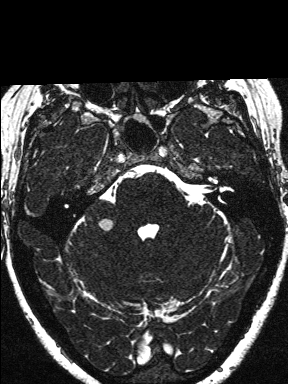
Axial MRI of the internal auditory canals at 1.5 T in a female patient, from routine clinical care. The patient's right is on the left of the image.
Heavily T2-weighted 3D CISS image, slice 36/64 from the bottom; slice spacing 0.7 mm.
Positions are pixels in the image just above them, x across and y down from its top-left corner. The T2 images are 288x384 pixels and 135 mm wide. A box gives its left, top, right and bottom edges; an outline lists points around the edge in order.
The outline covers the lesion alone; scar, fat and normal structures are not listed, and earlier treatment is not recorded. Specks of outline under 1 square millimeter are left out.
On the patient's right side there is an acoustic neuroma (vestibular schwannoma): box {"left": 86, "top": 200, "right": 117, "bottom": 236}. Longest in-plane diameter 18 mm, perpendicular width 16 mm. Compared with the bright fluid it appears gray.
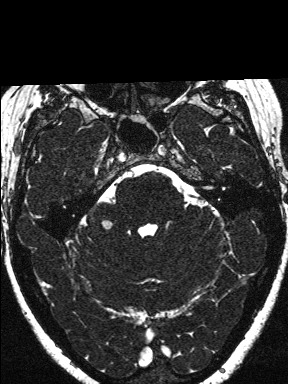
Slice 38 of 64, 1.4 mm higher.
Schwannoma, box {"left": 87, "top": 202, "right": 118, "bottom": 235}. Longest in-plane diameter 16 mm, perpendicular width 16 mm. Its signal is lower than that of CSF on this sequence.
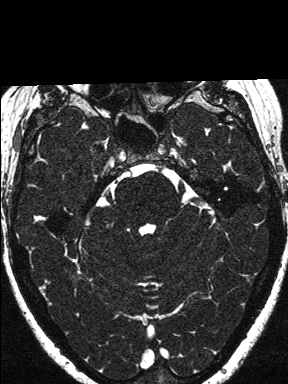
Slice 40 of 64, 1.4 mm higher.
Schwannoma, box {"left": 90, "top": 207, "right": 114, "bottom": 234}. Longest in-plane diameter 14 mm, perpendicular width 12 mm.
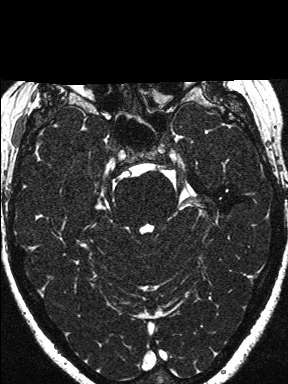
Slice 42 of 64, 1.4 mm higher.
Schwannoma, box {"left": 98, "top": 211, "right": 107, "bottom": 223}. Longest in-plane diameter 6.4 mm, perpendicular width 4.8 mm.
These levels pass through the upper part of the tumor, which is 15 mm tall in all.